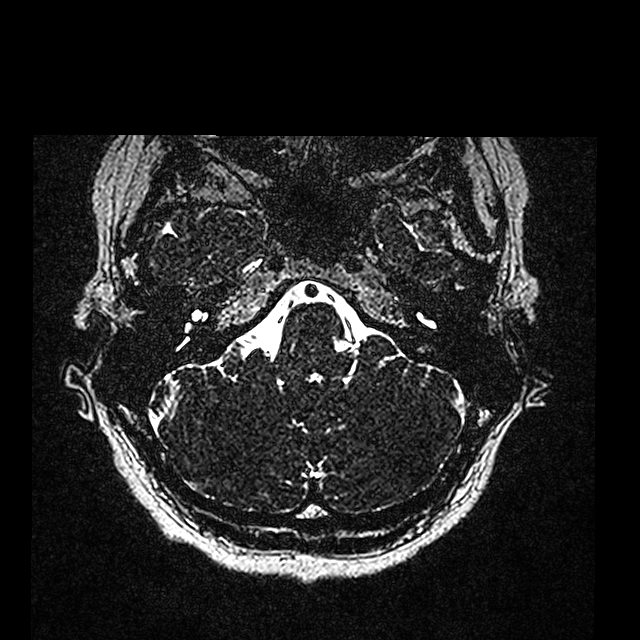
Routine clinical MRI of the inner ear region (axial, 1.5 T), female patient; right side of the patient on the left. The plane is angled, so extents across slices are measured along the stack.
High-resolution T2-weighted (SPACE) image, slice 30/72 from the bottom; slice spacing 0.6 mm.
FINDINGS:
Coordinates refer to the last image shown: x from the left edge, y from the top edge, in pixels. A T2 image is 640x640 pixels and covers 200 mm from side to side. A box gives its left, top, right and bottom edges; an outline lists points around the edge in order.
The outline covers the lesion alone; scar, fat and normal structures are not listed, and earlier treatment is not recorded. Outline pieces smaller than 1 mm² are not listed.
Vestibular schwannoma on the right, outline (x=240, y=349), (x=232, y=348), (x=232, y=350), (x=229, y=351), (x=229, y=353), (x=225, y=354), (x=223, y=356), (x=223, y=370), (x=226, y=374), (x=234, y=375), (x=237, y=372), (x=238, y=368), (x=240, y=367), (x=240, y=365), (x=241, y=365), (x=241, y=352), (x=240, y=352). Longest in-plane diameter 8.9 mm, perpendicular width 6.3 mm. Its signal is lower than that of CSF on this sequence.
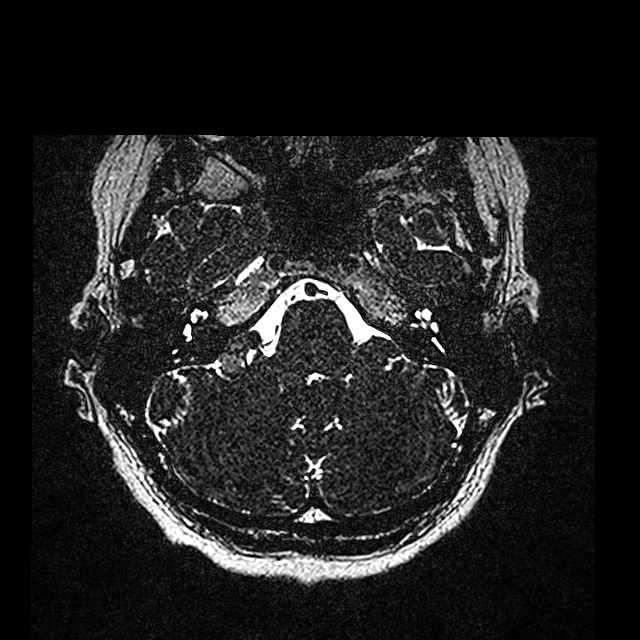
Slice 32 of 72, 1.2 mm higher.
Schwannoma, outline (x=258, y=331), (x=241, y=331), (x=234, y=335), (x=234, y=337), (x=225, y=346), (x=220, y=360), (x=220, y=367), (x=224, y=374), (x=227, y=376), (x=234, y=376), (x=242, y=372), (x=242, y=363), (x=246, y=353), (x=252, y=349), (x=258, y=348), (x=260, y=345), (x=261, y=336). Longest in-plane diameter 17 mm, perpendicular width 9.2 mm. It is darker than the cerebrospinal fluid.
Summary:
These levels pass through the lower part of a right vestibular schwannoma that spans 17 mm from bottom to top.